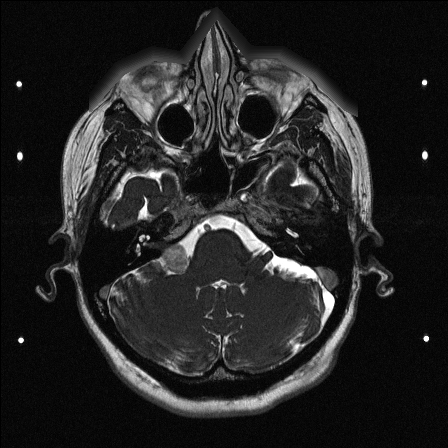
Axial MRI of the head at 1.5 T in a 48-year-old woman, acquired for Gamma Knife radiosurgery planning. The patient's right is on the left of the image.
High-resolution T2-weighted (CISS) image, slice 31/80 from the bottom; slice spacing 1.5 mm.
Findings:
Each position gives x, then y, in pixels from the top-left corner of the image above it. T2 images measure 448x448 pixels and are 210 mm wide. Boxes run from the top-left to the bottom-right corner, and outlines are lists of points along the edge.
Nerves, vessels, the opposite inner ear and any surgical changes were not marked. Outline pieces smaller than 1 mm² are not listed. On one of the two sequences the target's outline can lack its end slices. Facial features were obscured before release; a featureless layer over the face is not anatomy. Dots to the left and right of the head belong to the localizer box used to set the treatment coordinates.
On the patient's right side there is a vestibular schwannoma: outline (185,272), (177,273), (173,271), (163,260), (161,257), (161,254), (164,252), (166,247), (171,247), (174,253), (174,256), (175,255), (175,258), (179,258), (178,262), (184,263), (186,269). Longest in-plane diameter 15 mm, perpendicular width 7.3 mm. It is darker than the cerebrospinal fluid.
The right cochlea: 2 parts, box (x1=139 y1=234 x2=150 y2=242); box (x1=143 y1=242 x2=147 y2=246).
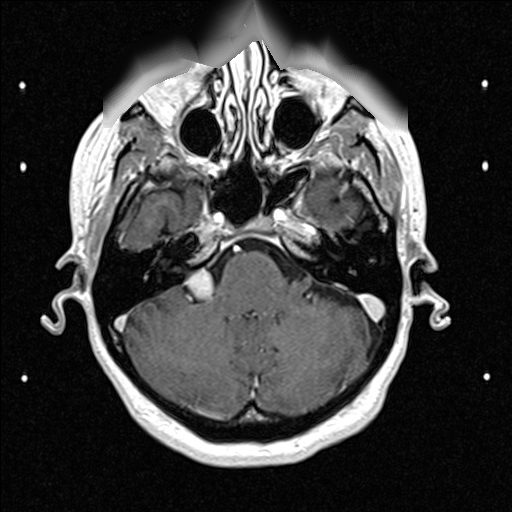
The matching post-gadolinium T1-weighted slice (33 of 120).
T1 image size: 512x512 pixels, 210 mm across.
The tumor on this image: outline (213,299), (211,301), (204,302), (199,299), (185,286), (185,281), (199,270), (205,270), (209,273), (214,283). Longest in-plane diameter 14 mm, perpendicular width 11 mm. It enhances strongly and fairly evenly.
The right cochlea: 2 parts, box (x1=161 y1=259 x2=171 y2=266); box (x1=161 y1=267 x2=168 y2=271).
IMPRESSION:
This level passes through the lower part of the tumor, which is 14 mm tall in all.
The shortest distance from the tumor to the cochlea, over all slices, is 1.9 mm.